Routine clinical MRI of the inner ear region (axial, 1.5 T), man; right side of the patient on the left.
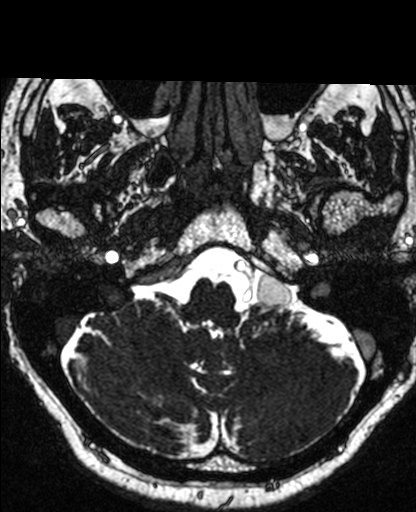
Thin-slice T2-weighted CISS, slice 23 of 64 (counted upward, 0.7 mm apart).
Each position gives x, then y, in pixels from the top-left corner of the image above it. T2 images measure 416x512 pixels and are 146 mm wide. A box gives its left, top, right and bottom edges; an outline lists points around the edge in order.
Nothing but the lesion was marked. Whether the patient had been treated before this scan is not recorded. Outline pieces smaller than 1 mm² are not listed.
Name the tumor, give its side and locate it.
On the patient's left side there is a vestibular schwannoma (acoustic neuroma): outline [261,276], [258,280], [259,304], [264,308], [280,308], [284,305], [287,305], [291,300], [291,289], [289,289], [285,283], [282,283], [281,281], [276,280], [270,276]. On this slice it is 14 mm along its longest axis and 12 mm across. Compared with the bright fluid it appears gray.
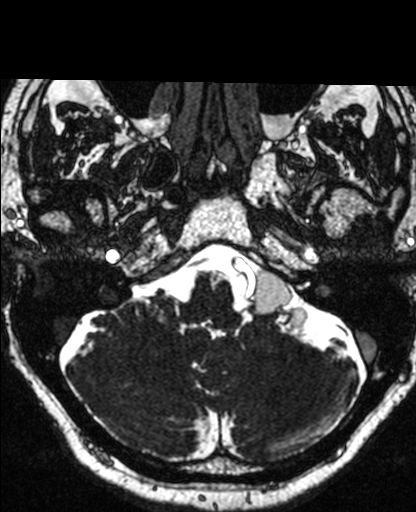
Slice 25 of 64, 1.4 mm higher.
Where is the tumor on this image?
The tumor on this image: 2 parts, outline [262,271], [258,274], [257,289], [255,294], [255,308], [261,314], [268,314], [284,307], [291,300], [291,290], [285,280], [278,277], [275,273]; outline [293,309], [293,312], [291,313], [291,324], [293,327], [301,327], [304,324], [304,321], [305,321], [305,311], [304,311], [304,309]. Compared with the bright fluid it appears gray.
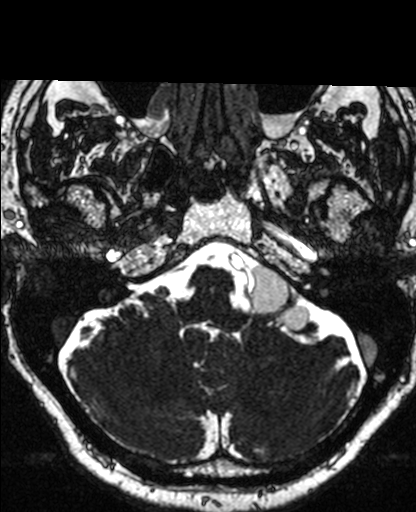
Slice 27 of 64, 1.4 mm higher.
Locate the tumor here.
The tumor on this image: outline [256,265], [254,268], [256,288], [252,299], [255,313], [277,325], [298,330], [307,322], [309,311], [298,303], [284,277], [277,275], [265,266]. On this slice it is 27 mm along its longest axis and 16 mm across.
These levels pass through the lower part of a left vestibular schwannoma (acoustic neuroma) that spans 22 mm from bottom to top.